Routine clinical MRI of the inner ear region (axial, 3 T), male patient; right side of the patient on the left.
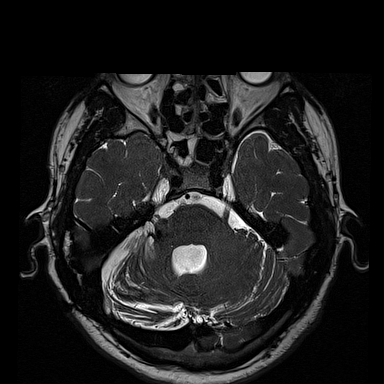
High-resolution T2-weighted (SPACE) image, slice 41/60 from the bottom; slice spacing 0.5 mm.
Findings:
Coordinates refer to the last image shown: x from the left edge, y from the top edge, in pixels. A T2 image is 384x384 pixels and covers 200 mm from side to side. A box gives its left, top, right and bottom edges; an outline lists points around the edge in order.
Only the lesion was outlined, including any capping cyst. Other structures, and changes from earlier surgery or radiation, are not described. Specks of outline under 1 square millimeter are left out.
Right vestibular schwannoma: outline (154, 215), (151, 218), (151, 221), (153, 222), (154, 226), (162, 234), (166, 234), (168, 232), (169, 221), (165, 218), (160, 218), (159, 216). Longest in-plane diameter 12 mm, perpendicular width 7.9 mm. Compared with the bright fluid it appears gray.
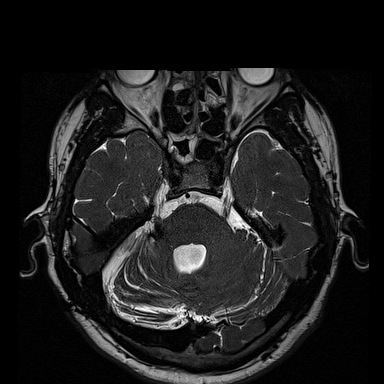
Slice 43 of 60.
The tumor on this image: box [153, 215, 162, 223]. Longest in-plane diameter 5.3 mm, perpendicular width 3.4 mm. This is the highest slice with a tumor outline.
IMPRESSION:
These levels pass through the upper part of a right vestibular schwannoma that spans 14 mm from bottom to top.